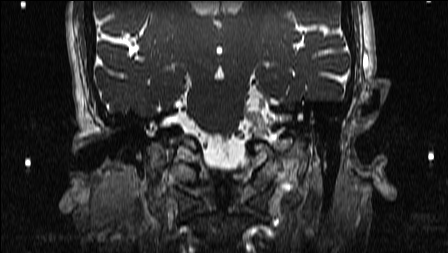
Stereotactic planning MRI (1.5 T), 63-year-old female patient, reformatted in the coronal plane from axial slices. Superior is up; the patient's left is on the viewer's right.
CISS, coronal plane 1 of 3, front to back.
Findings:
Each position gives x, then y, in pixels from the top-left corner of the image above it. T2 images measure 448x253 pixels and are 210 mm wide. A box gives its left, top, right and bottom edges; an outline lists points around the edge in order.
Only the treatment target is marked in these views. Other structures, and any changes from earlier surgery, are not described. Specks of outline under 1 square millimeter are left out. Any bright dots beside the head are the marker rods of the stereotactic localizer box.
On the patient's left side there is a vestibular schwannoma: box x1=242, y1=89, x2=291, y2=139. Transverse 23 mm, craniocaudal 23 mm in this plane.
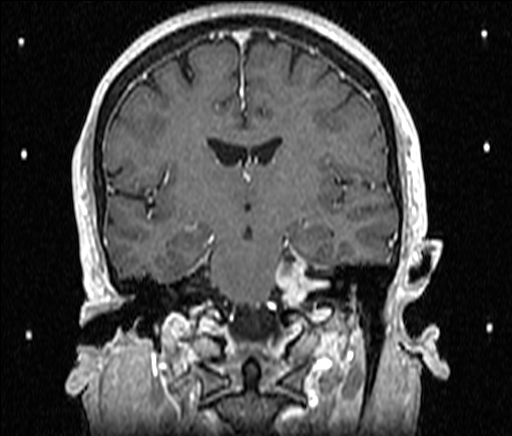
Contrast-enhanced T1-weighted 3D gradient-echo, same coronal plane.
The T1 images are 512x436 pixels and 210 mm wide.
Tumor: box x1=274, y1=251, x2=329, y2=308. Transverse 23 mm, craniocaudal 23 mm in this plane. Enhancement is heterogeneous, with some poorly enhancing parts.
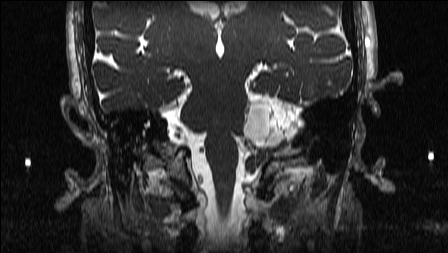
CISS, coronal plane 2 of 3, front to back.
Tumor: box x1=242, y1=90, x2=295, y2=150. Transverse 25 mm, craniocaudal 28 mm in this plane.
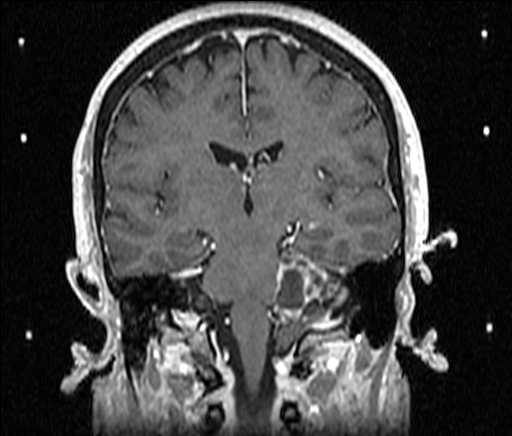
Contrast-enhanced T1-weighted 3D gradient-echo, same coronal plane.
Tumor: box x1=274, y1=252, x2=334, y2=321. Transverse 25 mm, craniocaudal 28 mm in this plane. It is largely non-enhancing inside, a cystic-looking pattern.
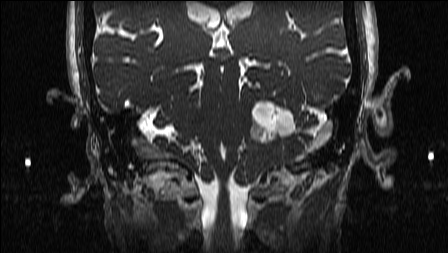
CISS, coronal plane 3 of 3, front to back.
Tumor: box x1=250, y1=99, x2=296, y2=145. Transverse 22 mm, craniocaudal 22 mm in this plane.
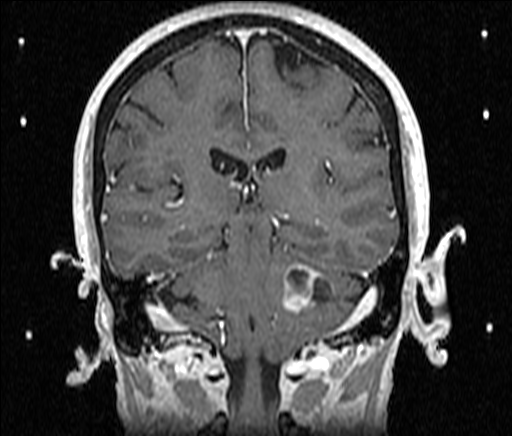
Contrast-enhanced T1-weighted 3D gradient-echo, same coronal plane.
Tumor: box x1=282, y1=263, x2=335, y2=316. Transverse 22 mm, craniocaudal 22 mm in this plane.
Summary:
Overall extent on T1: 26 mm transverse, 28 mm anteroposterior, 28 mm craniocaudal. Volume 7.7 cm³.